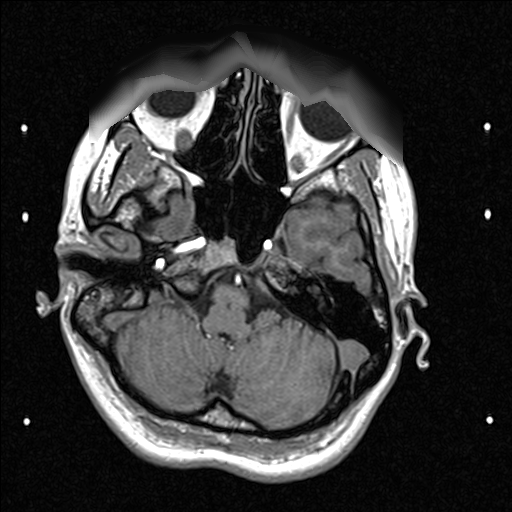
Axial MRI of the head at 1.5 T in a 41-year-old female patient, acquired for Gamma Knife radiosurgery planning. The patient's right is on the left of the image.
T1-weighted image, slice 33/120 from the bottom; slice spacing 1.5 mm.
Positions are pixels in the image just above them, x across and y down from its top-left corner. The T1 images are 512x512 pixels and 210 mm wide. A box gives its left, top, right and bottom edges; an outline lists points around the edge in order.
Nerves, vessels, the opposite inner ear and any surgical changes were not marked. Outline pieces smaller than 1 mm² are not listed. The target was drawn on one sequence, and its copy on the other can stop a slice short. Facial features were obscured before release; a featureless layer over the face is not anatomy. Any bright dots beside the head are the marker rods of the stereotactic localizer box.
This slice is below the outlined tumor.
The left cochlea: box [307, 284, 321, 295].
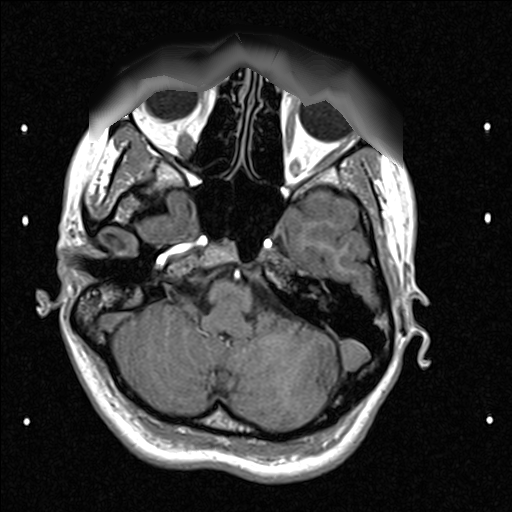
Next slice up, T1-weighted (34 of 120).
The left cochlea: box [308, 285, 320, 295].
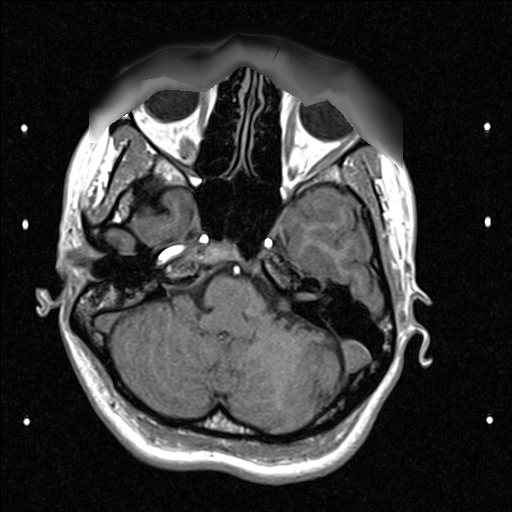
Next slice up, T1-weighted (35 of 120).
Left vestibular schwannoma: outline (277, 308), (277, 302), (287, 297), (293, 296), (293, 294), (307, 293), (311, 295), (311, 298), (308, 300), (294, 299), (290, 304), (289, 310), (286, 312), (280, 312). Longest in-plane diameter 15 mm, perpendicular width 5.6 mm. This slice clips the lower edge of the tumor.
The left cochlea: box [310, 285, 319, 291].
These levels pass through the lower part of the tumor, which is 10 mm tall in all.
At their closest over all slices, the outlines of the tumor and the cochlea are 1.9 mm apart.